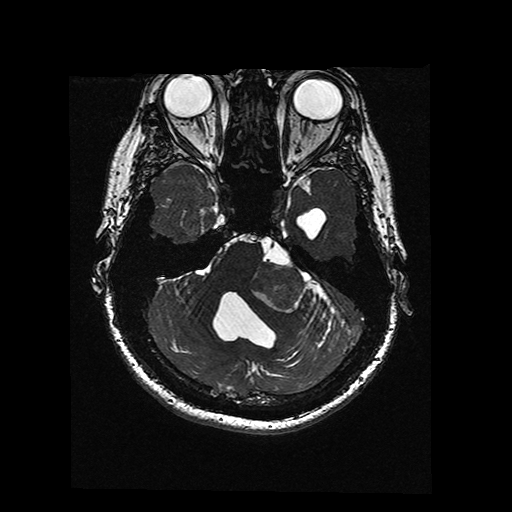
Routine MRI of the internal auditory meatuses and cerebellopontine angles, axial plane, 1.5 T, man. The patient's left is on the viewer's right.
FIESTA image, slice 78/144 from the bottom; slice spacing 0.4 mm.
Findings:
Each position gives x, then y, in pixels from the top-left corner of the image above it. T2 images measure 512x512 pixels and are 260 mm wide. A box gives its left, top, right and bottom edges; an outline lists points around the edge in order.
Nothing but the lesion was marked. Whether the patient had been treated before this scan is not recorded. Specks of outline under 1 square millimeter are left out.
Acoustic neuroma (vestibular schwannoma) on the left, outline (260, 261), (251, 281), (251, 292), (274, 310), (291, 314), (295, 310), (295, 305), (305, 288), (302, 275), (299, 271), (287, 265), (273, 261). It measures 31 x 27 mm on this slice (longest diameter and the width at right angles to it). It is darker than the cerebrospinal fluid.
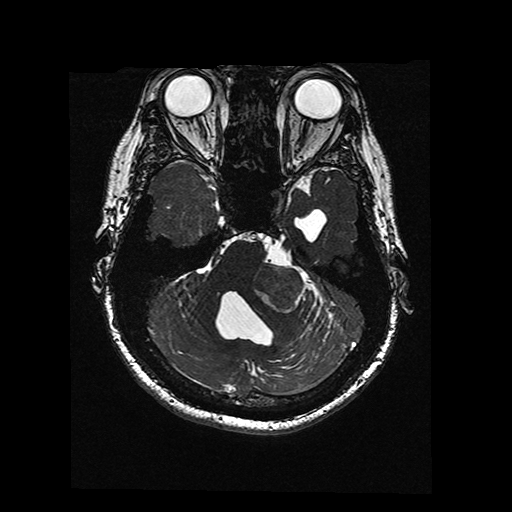
Slice 81 of 144, 1.2 mm higher.
The tumor on this image: outline (262, 262), (252, 281), (252, 289), (256, 297), (279, 314), (294, 311), (296, 302), (303, 292), (303, 279), (300, 272), (294, 267). It measures 30 x 26 mm on this slice (longest diameter and the width at right angles to it). Its signal is lower than that of CSF on this sequence.
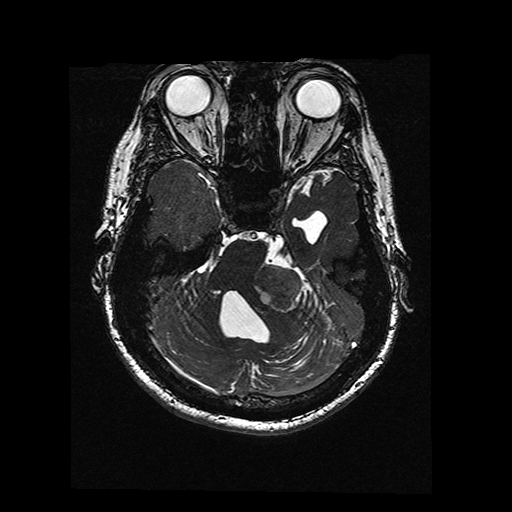
Slice 84 of 144, 1.2 mm higher.
The tumor on this image: outline (263, 264), (257, 271), (253, 282), (258, 298), (262, 303), (281, 313), (293, 311), (296, 308), (296, 297), (301, 289), (302, 282), (300, 276), (295, 271), (287, 270), (280, 265). It measures 28 x 24 mm on this slice (longest diameter and the width at right angles to it). Compared with the bright fluid it appears gray.
Impression:
These levels pass through the upper part of the tumor, which is 32 mm tall in all.